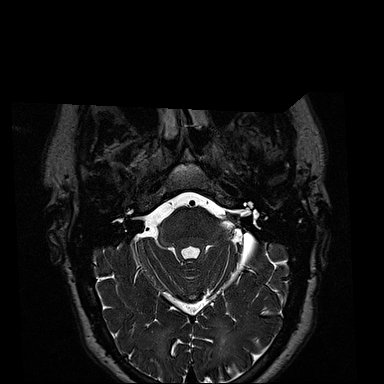
Routine clinical MRI of the inner ear region (axial, 3 T), man; right side of the patient on the left.
T2-weighted 3D SPACE, slice 26 of 56 (counted upward, 0.6 mm apart).
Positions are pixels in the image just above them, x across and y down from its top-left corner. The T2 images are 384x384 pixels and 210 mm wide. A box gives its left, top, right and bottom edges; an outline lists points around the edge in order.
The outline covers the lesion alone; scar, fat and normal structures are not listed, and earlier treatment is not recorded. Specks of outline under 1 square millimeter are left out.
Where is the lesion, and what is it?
On the patient's left side there is a vestibular schwannoma: outline [227,213], [227,218], [230,221], [232,221], [237,226], [237,228], [241,228], [241,226], [239,225], [240,220], [241,220], [241,216], [237,215], [236,213]. Longest in-plane diameter 11 mm, perpendicular width 6.2 mm. Its signal is lower than that of CSF on this sequence.
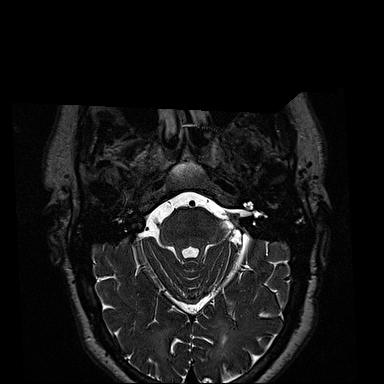
1.1 mm higher: slice 28/56.
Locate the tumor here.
Schwannoma, outline [227,214], [227,217], [230,219], [230,223], [236,224], [237,227], [239,228], [239,224], [238,224], [239,223], [239,220], [238,220], [239,219], [239,214], [236,214], [236,213]. Longest in-plane diameter 10 mm, perpendicular width 6.8 mm.
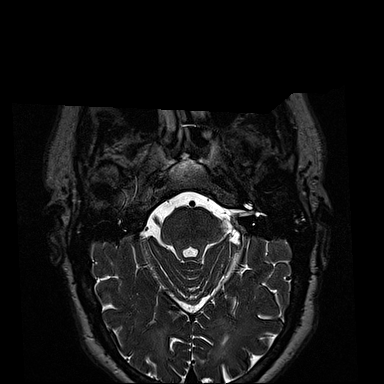
1.1 mm higher: slice 30/56.
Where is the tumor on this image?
Schwannoma, outline [232,215], [232,217], [230,218], [230,222], [231,222], [232,227], [234,227], [236,230], [238,230], [240,232], [240,234], [246,235], [247,230], [245,230], [244,227], [242,227], [241,225], [238,224], [239,214]. Longest in-plane diameter 13 mm, perpendicular width 7.1 mm.
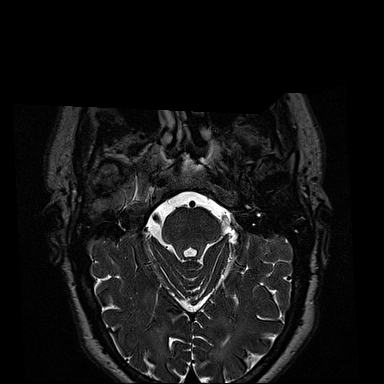
1.1 mm higher: slice 32/56.
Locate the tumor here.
Schwannoma, outline [231,214], [230,215], [230,217], [231,217], [231,229], [235,230], [236,232], [241,232], [243,230], [242,226], [238,225], [236,223], [235,218], [234,218], [234,214]. Longest in-plane diameter 11 mm, perpendicular width 6 mm.
These levels pass through the upper part of a left vestibular schwannoma that spans 14 mm from bottom to top.